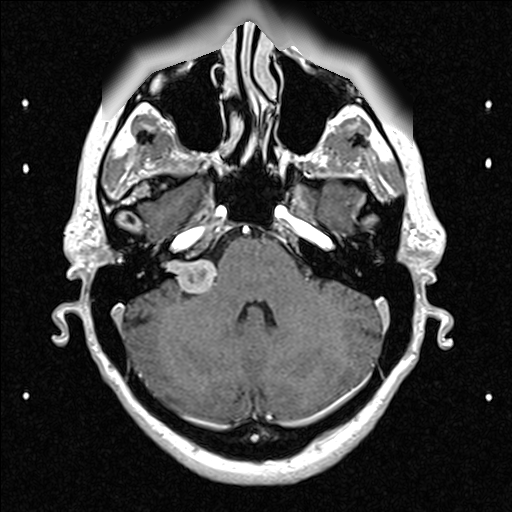
Stereotactic planning MRI (1.5 T), axial, 51-year-old woman. Standard radiological display.
Slice 43 of 160, T1-weighted with contrast (1 mm spacing, numbered from below).
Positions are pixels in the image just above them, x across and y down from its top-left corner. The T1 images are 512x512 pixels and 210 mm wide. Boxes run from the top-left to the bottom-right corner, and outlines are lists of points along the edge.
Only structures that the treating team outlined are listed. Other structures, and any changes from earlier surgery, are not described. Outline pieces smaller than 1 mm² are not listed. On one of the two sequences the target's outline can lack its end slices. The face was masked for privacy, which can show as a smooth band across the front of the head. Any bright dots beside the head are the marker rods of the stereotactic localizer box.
Acoustic neuroma (vestibular schwannoma) on the right, outline [165,267], [168,262], [173,261], [181,262], [205,260], [212,263], [217,271], [211,290], [200,294], [188,293], [184,290], [179,283], [178,275], [169,271]. Longest in-plane diameter 21 mm, perpendicular width 16 mm. It is bright after contrast.
The right cochlea: box {"left": 158, "top": 253, "right": 170, "bottom": 262}.
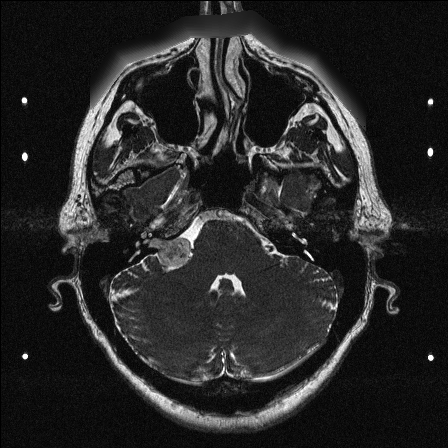
CISS image at about the same level (slice 34 of 80).
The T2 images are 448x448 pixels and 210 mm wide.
Tumor: outline [187,263], [177,266], [166,265], [160,259], [159,256], [160,249], [149,245], [150,241], [154,238], [161,240], [171,240], [178,237], [186,239], [189,241], [191,246]. Longest in-plane diameter 20 mm, perpendicular width 16 mm. Its signal is lower than that of CSF on this sequence.
The right cochlea: box {"left": 141, "top": 231, "right": 152, "bottom": 238}.
This level passes through the lower part of the tumor, which is 19 mm tall in all.
The shortest distance from the tumor to the cochlea, over all slices, is 1.3 mm.